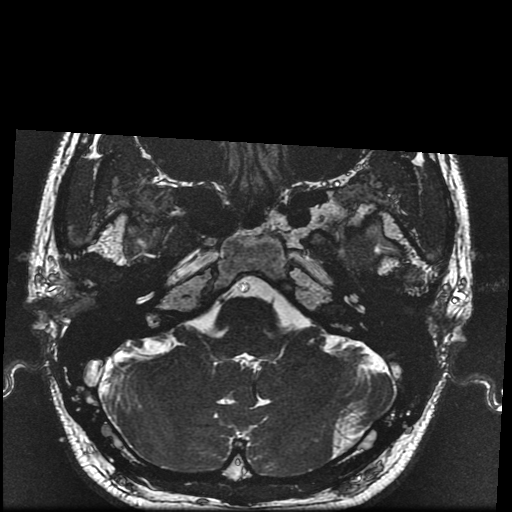
Routine clinical MRI of the inner ear region (axial, 1.5 T), man; right side of the patient on the left.
Heavily T2-weighted 3D FIESTA image, slice 20/56 from the bottom; slice spacing 0.5 mm.
Findings:
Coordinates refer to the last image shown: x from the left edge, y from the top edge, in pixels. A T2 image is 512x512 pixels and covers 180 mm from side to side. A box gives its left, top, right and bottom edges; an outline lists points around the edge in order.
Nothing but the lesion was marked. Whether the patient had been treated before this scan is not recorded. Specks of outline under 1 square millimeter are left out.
Vestibular schwannoma (acoustic neuroma) on the left, box left=323, top=305, right=346, bottom=316. It measures 8.4 x 5.2 mm on this slice (longest diameter and the width at right angles to it). Compared with the bright fluid it appears gray. The tumor's outline begins on this slice and continues upward.
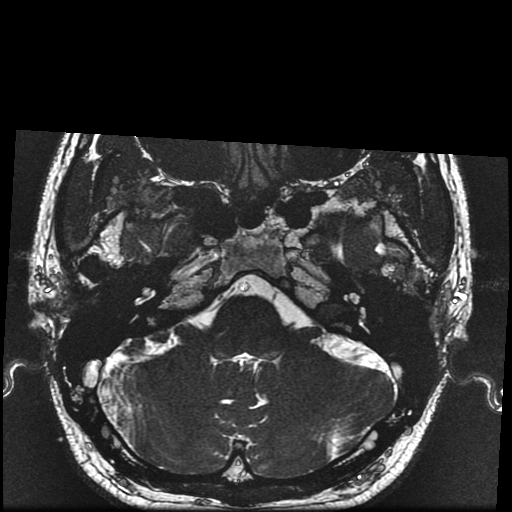
Slice 22 of 56.
Schwannoma, box left=316, top=303, right=350, bottom=323. It measures 13 x 7.5 mm on this slice (longest diameter and the width at right angles to it).
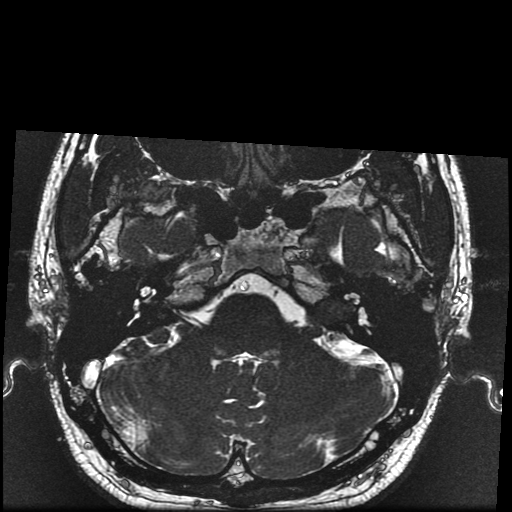
Slice 24 of 56.
Schwannoma, box left=307, top=297, right=357, bottom=325. It measures 18 x 9.6 mm on this slice (longest diameter and the width at right angles to it).
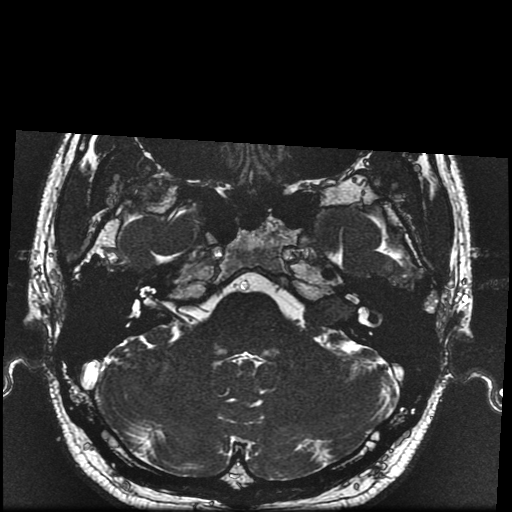
Slice 26 of 56.
Schwannoma, box left=304, top=295, right=358, bottom=327. It measures 19 x 10 mm on this slice (longest diameter and the width at right angles to it). Its signal is lower than that of CSF on this sequence.
Summary:
These levels pass through the lower part of a left vestibular schwannoma (acoustic neuroma) that spans 9.5 mm from bottom to top.